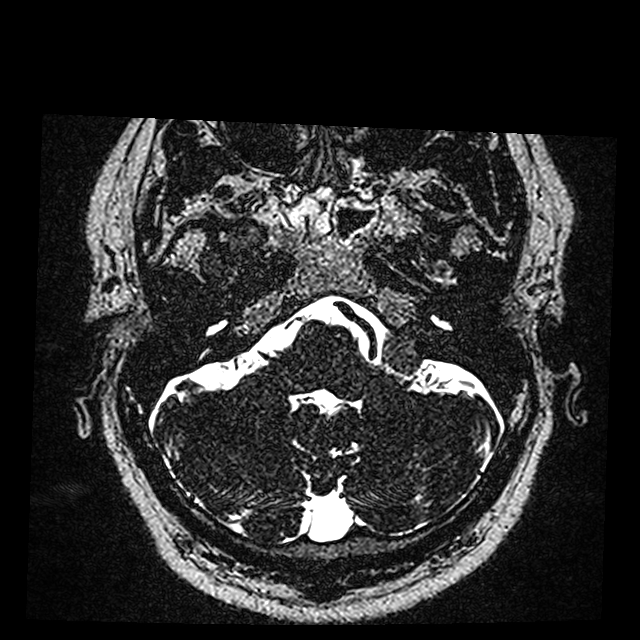
Axial 1.5 T MRI through the temporal bones and posterior fossa of a man; standard radiological display.
T2-weighted 3D SPACE, slice 29 of 72 (counted upward, 0.6 mm apart).
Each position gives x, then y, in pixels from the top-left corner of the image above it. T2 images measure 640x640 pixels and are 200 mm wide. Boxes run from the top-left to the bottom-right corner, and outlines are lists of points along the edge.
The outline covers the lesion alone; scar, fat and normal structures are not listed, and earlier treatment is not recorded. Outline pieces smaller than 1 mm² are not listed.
Left acoustic neuroma (vestibular schwannoma): outline (406,326), (390,335), (384,341), (382,359), (394,371), (403,374), (412,374), (417,371), (420,363), (431,351), (433,337), (421,328). On this slice it is 17 mm along its longest axis and 14 mm across. Its signal is lower than that of CSF on this sequence.
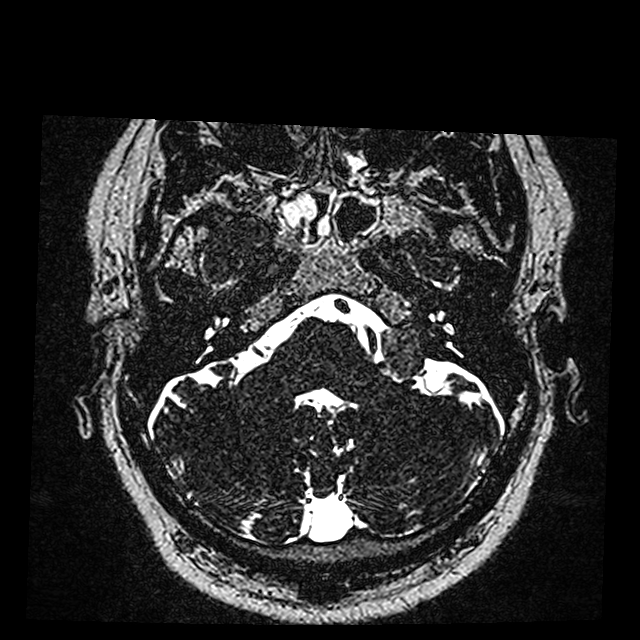
Slice 31 of 72.
Schwannoma, outline (432,328), (424,324), (412,323), (383,331), (384,360), (394,377), (413,376), (423,367), (425,356), (434,346). On this slice it is 19 mm along its longest axis and 17 mm across.
These levels pass through the lower part of a left acoustic neuroma (vestibular schwannoma) that spans 19 mm from bottom to top.